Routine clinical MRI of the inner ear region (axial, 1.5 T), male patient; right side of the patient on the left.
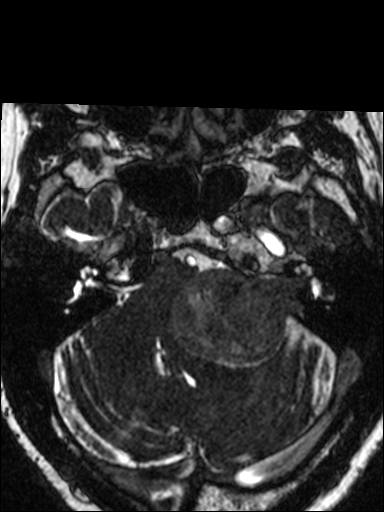
Slice 49 of 88, thin-slice T2-weighted CISS (0.7 mm spacing, numbered from below).
FINDINGS:
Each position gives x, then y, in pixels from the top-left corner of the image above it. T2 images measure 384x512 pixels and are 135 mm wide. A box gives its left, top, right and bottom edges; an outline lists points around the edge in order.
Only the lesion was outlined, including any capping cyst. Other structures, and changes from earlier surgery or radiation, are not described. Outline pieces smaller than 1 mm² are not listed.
Vestibular schwannoma (acoustic neuroma) on the left, box x1=168, y1=269, x2=304, y2=367. On this slice it is 51 mm along its longest axis and 39 mm across. Its signal is lower than that of CSF on this sequence.
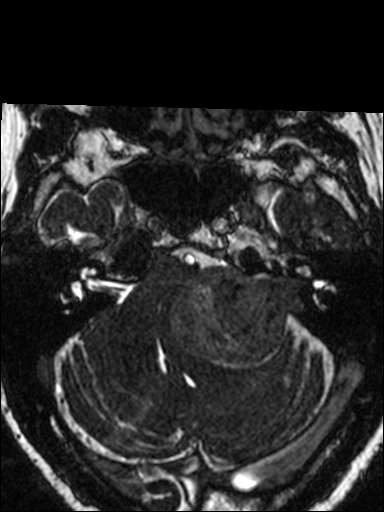
Slice 51 of 88.
Tumor: box x1=170, y1=266, x2=303, y2=369. On this slice it is 50 mm along its longest axis and 40 mm across. It is darker than the cerebrospinal fluid.
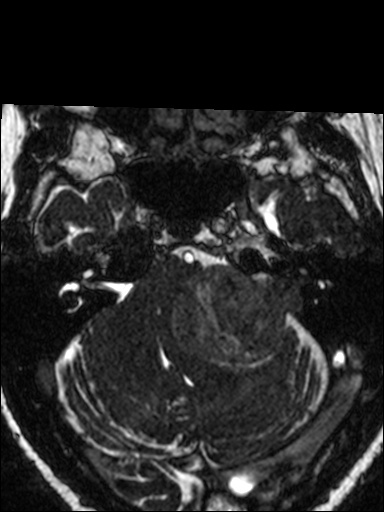
Slice 53 of 88.
Tumor: box x1=171, y1=264, x2=302, y2=372. On this slice it is 48 mm along its longest axis and 41 mm across. Its signal is lower than that of CSF on this sequence.
IMPRESSION:
Largest axial size 51 x 39 mm, craniocaudal extent 43 mm, volume 27.2 cm³ (from the T2 outlines on all slices).